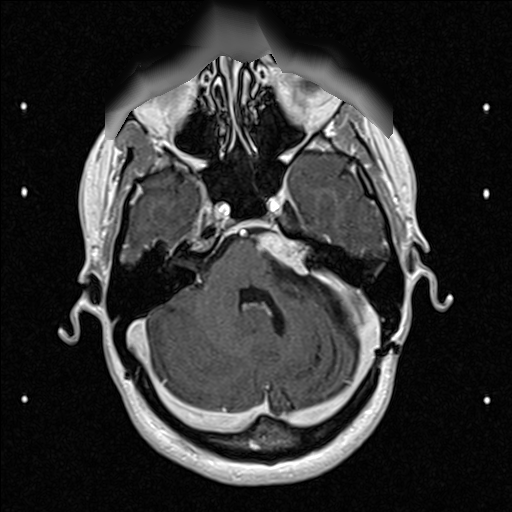
27-year-old woman. Axial 1.5 T MRI through the skull base and posterior fossa, done to plan Gamma Knife treatment; right side of the patient on the left.
Contrast-enhanced T1-weighted, slice 45 of 120 (counted upward, 1.5 mm apart).
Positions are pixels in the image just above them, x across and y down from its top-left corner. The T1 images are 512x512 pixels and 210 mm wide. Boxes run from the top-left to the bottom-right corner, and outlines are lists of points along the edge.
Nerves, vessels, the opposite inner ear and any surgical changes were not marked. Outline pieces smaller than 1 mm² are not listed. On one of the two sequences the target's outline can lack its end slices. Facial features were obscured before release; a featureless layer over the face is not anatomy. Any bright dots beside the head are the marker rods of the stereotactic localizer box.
There is a left-sided vestibular schwannoma (acoustic neuroma), outline [308, 273], [304, 275], [299, 274], [267, 251], [259, 251], [257, 248], [259, 242], [258, 236], [267, 232], [279, 234], [287, 239], [308, 247], [302, 260]. On this slice it is 25 mm along its longest axis and 14 mm across. It is bright after contrast.
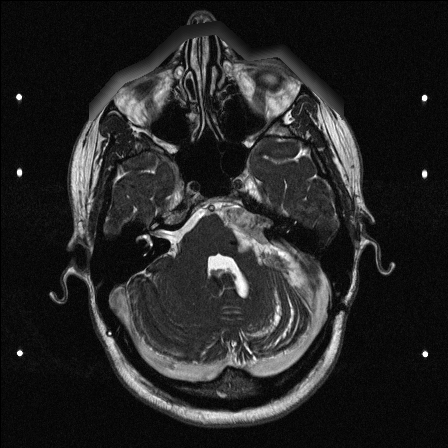
Thin-slice T2-weighted CISS image at about the same level (slice 30 of 80).
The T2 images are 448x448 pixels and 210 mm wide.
The tumor on this image: outline [268, 244], [260, 244], [233, 224], [226, 223], [224, 221], [226, 216], [225, 211], [234, 207], [244, 209], [267, 221], [263, 231], [264, 235], [268, 241]. On this slice it is 25 mm along its longest axis and 13 mm across. Compared with the bright fluid it appears gray.
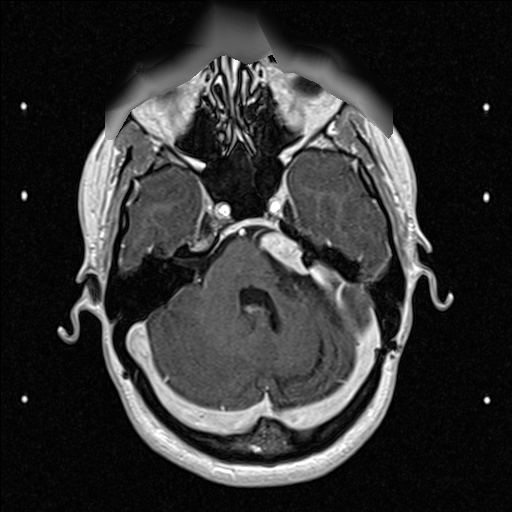
Next slice up, contrast-enhanced T1-weighted (46 of 120).
The tumor on this image: outline [261, 238], [266, 234], [277, 232], [296, 242], [302, 252], [301, 260], [304, 266], [308, 270], [307, 274], [299, 273], [275, 258], [260, 245]. On this slice it is 24 mm along its longest axis and 10 mm across. It enhances strongly and fairly evenly.
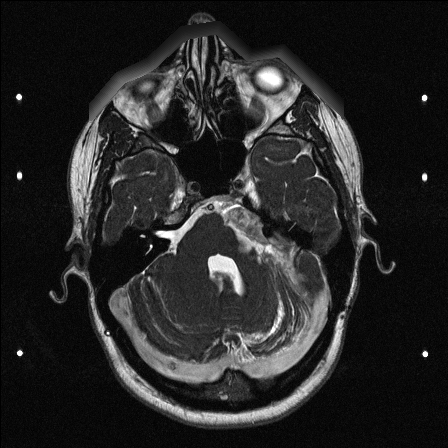
Thin-slice T2-weighted CISS image at about the same level (slice 31 of 80).
The tumor on this image: outline [268, 244], [262, 244], [239, 230], [226, 218], [228, 212], [234, 208], [241, 207], [257, 216], [263, 225], [262, 231], [268, 240]. On this slice it is 24 mm along its longest axis and 10 mm across. Compared with the bright fluid it appears gray.
These levels pass through the middle part of a left vestibular schwannoma (acoustic neuroma) that spans 22 mm from bottom to top.